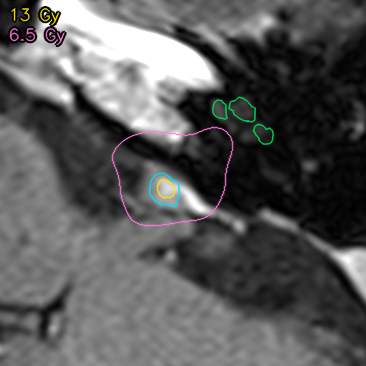
Radiosurgery plan review: outlines and dose lines on magnified axial MRI, field 50 mm wide, radiological orientation. 69-year-old male patient.
Post-gadolinium T1-weighted, lower part of the target.
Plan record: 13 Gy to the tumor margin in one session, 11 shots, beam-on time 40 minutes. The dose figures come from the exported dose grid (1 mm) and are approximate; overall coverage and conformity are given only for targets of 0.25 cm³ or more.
The cyan line is the outline of the target, a left vestibular schwannoma (acoustic neuroma). The yellow line is the prescription isodose, 13 Gy, and the pink line is half of it, 6.5 Gy. Green: the left cochlea. On this slice about 36% of the target is inside the prescription isodose, and the rest lies outside it. On this slice the 6.5 Gy line does not reach the cochlea.
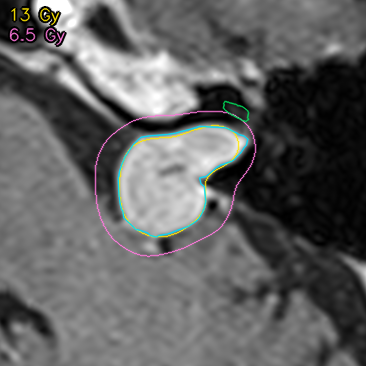
Post-gadolinium T1-weighted, largest cross-section of the target.
On this slice about 96% of the target is inside the prescription isodose. The 6.5 Gy line crosses the cochlea on this slice.
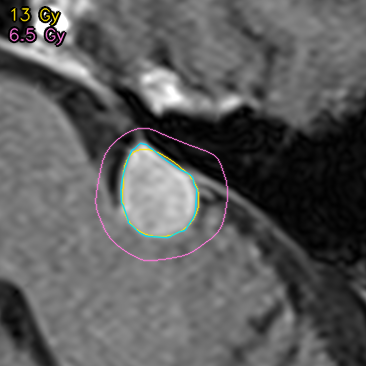
Upper level, post-gadolinium T1-weighted.
On this slice about 97% of the target is inside the prescription isodose.
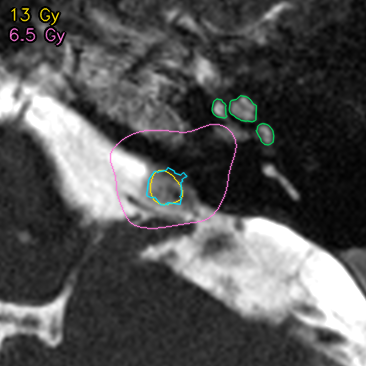
High-resolution T2-weighted (CISS), level of the cochlea.
On this slice about 84% of the target is inside the prescription isodose, and the rest lies outside it. On this slice the 6.5 Gy line does not reach the cochlea.
Target 1.4 cm³; prescription isodose volume 1.4 cm³; coverage ~95%; selectivity ~0.94; Paddick conformity index ~0.89; gradient index ~2.7; maximum dose ~29 Gy (prescription at the 45% isodose).
Over all its slices, the cochlea receives a mean dose of about 3.9 Gy and a maximum of about 6.7 Gy.